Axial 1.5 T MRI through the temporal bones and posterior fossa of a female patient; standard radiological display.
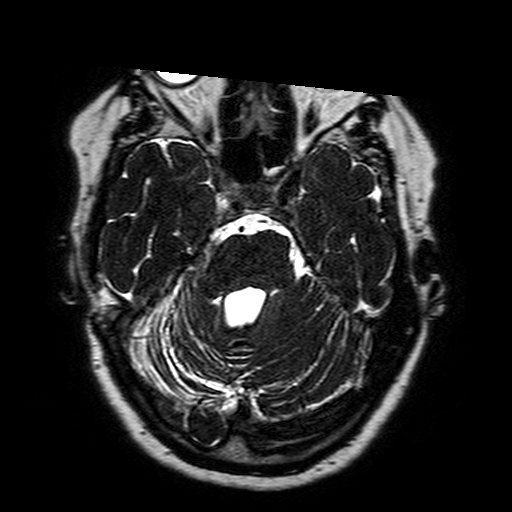
High-resolution T2-weighted (DRIVE) image, slice 54/72 from the bottom; slice spacing 0.6 mm.
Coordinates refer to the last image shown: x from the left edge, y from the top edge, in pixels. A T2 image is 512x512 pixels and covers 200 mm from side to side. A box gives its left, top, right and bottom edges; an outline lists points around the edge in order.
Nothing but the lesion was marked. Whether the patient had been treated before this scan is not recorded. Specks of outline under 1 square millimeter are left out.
Right vestibular schwannoma (acoustic neuroma): box x1=192, y1=254, x2=207, y2=268. Longest in-plane diameter 7.2 mm, perpendicular width 4.7 mm.
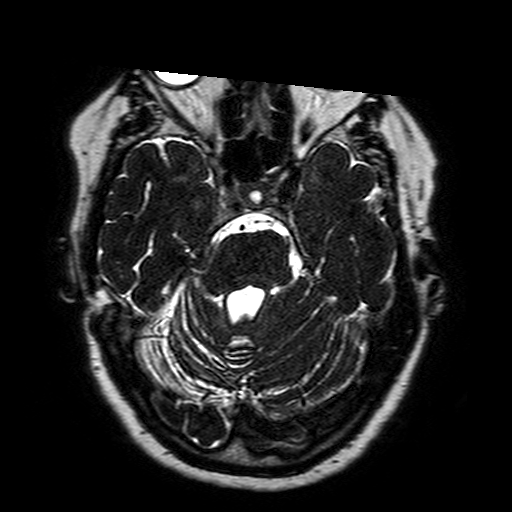
Slice 56 of 72, 1.2 mm higher.
The tumor on this image: box x1=195, y1=260, x2=207, y2=269. Longest in-plane diameter 5.4 mm, perpendicular width 3 mm. This slice clips the upper edge of the tumor.
These levels pass through the upper part of a right vestibular schwannoma (acoustic neuroma) that spans 20 mm from bottom to top.